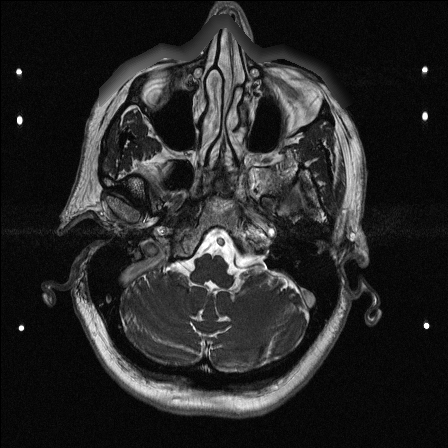
66-year-old woman. Axial 1.5 T MRI through the skull base and posterior fossa, done to plan Gamma Knife treatment; right side of the patient on the left.
CISS image, slice 24/80 from the bottom; slice spacing 1.5 mm.
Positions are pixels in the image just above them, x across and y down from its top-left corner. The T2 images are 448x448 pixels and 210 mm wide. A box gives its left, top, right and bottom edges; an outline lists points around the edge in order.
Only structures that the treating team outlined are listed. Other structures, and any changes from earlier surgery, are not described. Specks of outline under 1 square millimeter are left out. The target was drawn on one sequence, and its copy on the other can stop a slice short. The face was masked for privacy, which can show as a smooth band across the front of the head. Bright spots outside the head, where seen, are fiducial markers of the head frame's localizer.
On the patient's left side there is a vestibular schwannoma: outline [264,265], [263,271], [259,273], [252,274], [249,273], [247,270], [247,264], [250,262], [256,261], [260,263]. On this slice it is 8.3 mm along its longest axis and 6.2 mm across. Compared with the bright fluid it appears gray.
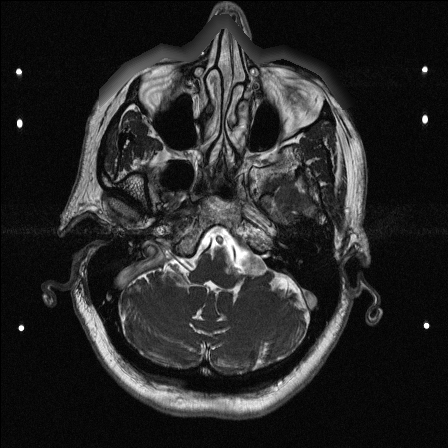
Next slice up, CISS (25 of 80).
Schwannoma, outline [266,265], [265,273], [257,277], [250,276], [245,274], [242,266], [243,258], [248,253], [257,255]. On this slice it is 12 mm along its longest axis and 10 mm across. Its signal is lower than that of CSF on this sequence.
These levels pass through the lower part of a left vestibular schwannoma that spans 21 mm from bottom to top.